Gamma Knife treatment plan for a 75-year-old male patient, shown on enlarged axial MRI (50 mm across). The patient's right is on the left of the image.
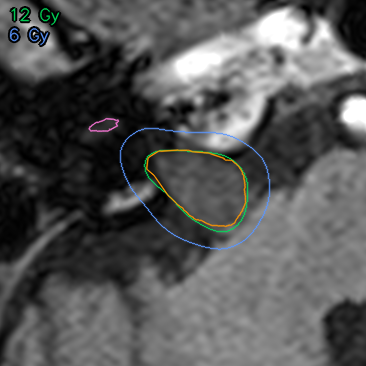
Lower level, T1-weighted.
Findings:
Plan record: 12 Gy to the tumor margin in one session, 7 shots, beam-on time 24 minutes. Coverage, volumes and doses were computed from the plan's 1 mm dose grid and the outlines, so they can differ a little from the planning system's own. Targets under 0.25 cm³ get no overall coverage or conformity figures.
A right vestibular schwannoma is outlined in orange. The prescription dose of 12 Gy is drawn in green and the 6 Gy isodose in blue. Pink: the right cochlea. The prescription line encloses essentially the whole target on this slice. On this slice the 6 Gy line does not reach the cochlea.
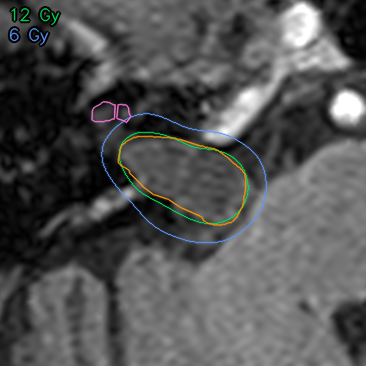
T1-weighted, largest cross-section of the target.
The prescription line covers about 98% of the target on this slice.
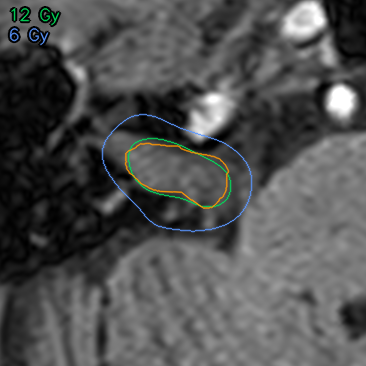
T1-weighted, upper part of the target.
The prescription line covers about 96% of the target on this slice.
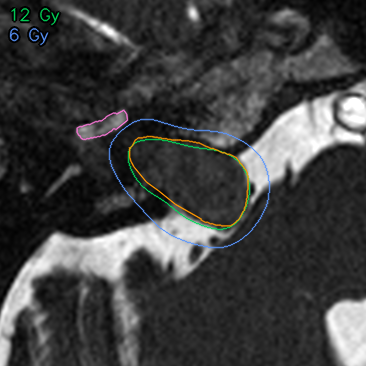
High-resolution T2-weighted (CISS), level of the cochlea.
The prescription line covers about 98% of the target on this slice. On this slice the 6 Gy line does not reach the cochlea.
Impression:
The target volume is 1.0 cm³ and the prescription isodose volume is 1.1 cm³. Coverage is about 96% and selectivity about 0.89, for a Paddick conformity index of about 0.86. The gradient index is about 2.6. The maximum dose is about 23 Gy, so the prescription falls on the 51% isodose.
Whole-cochlea dose: mean ~3.7 Gy, maximum ~6.3 Gy.